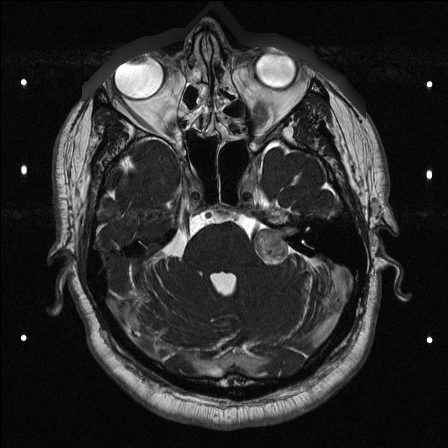
MRI through the posterior fossa, axial plane, 1.5 T. 56-year-old male patient; planning study for stereotactic radiosurgery. Anterior is up and the patient's left is on the viewer's right.
Heavily T2-weighted 3D CISS image, slice 38/80 from the bottom; slice spacing 1.5 mm.
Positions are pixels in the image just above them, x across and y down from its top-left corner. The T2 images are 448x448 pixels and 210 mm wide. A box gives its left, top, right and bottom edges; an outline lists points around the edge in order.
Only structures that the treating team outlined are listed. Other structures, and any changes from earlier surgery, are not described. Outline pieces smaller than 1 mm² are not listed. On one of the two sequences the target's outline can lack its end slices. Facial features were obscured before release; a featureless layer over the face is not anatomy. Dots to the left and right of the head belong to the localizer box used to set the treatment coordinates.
Vestibular schwannoma on the left, outline (286,259), (281,263), (273,263), (262,258), (254,248), (254,238), (257,233), (266,228), (286,231), (286,235), (281,238), (286,243), (288,247). It measures 18 x 17 mm on this slice (longest diameter and the width at right angles to it). Compared with the bright fluid it appears gray.
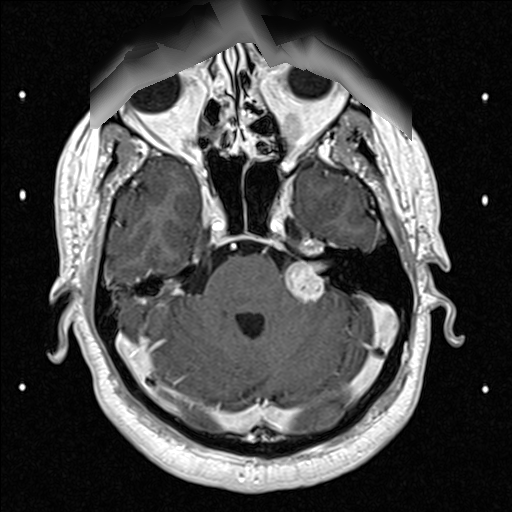
Post-gadolinium T1-weighted image at about the same level (slice 36 of 120).
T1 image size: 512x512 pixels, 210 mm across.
Tumor: outline (322,297), (317,301), (307,302), (294,296), (286,284), (286,272), (289,267), (299,261), (321,265), (322,269), (316,272), (322,278), (324,283). It measures 18 x 17 mm on this slice (longest diameter and the width at right angles to it). Enhancement is strong and mostly uniform.
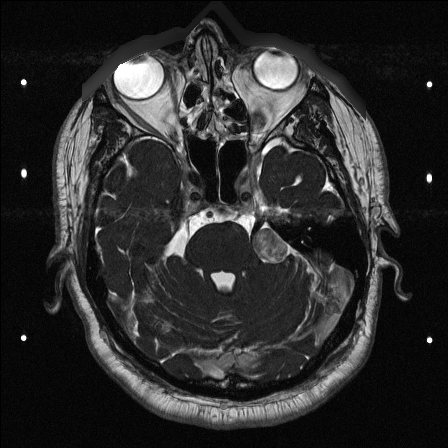
Slice 39 of 80, heavily T2-weighted 3D CISS.
Tumor: outline (284,260), (278,263), (269,263), (257,255), (253,247), (254,238), (257,231), (264,228), (271,229), (275,231), (287,245), (286,256). It measures 18 x 14 mm on this slice (longest diameter and the width at right angles to it). It is darker than the cerebrospinal fluid.
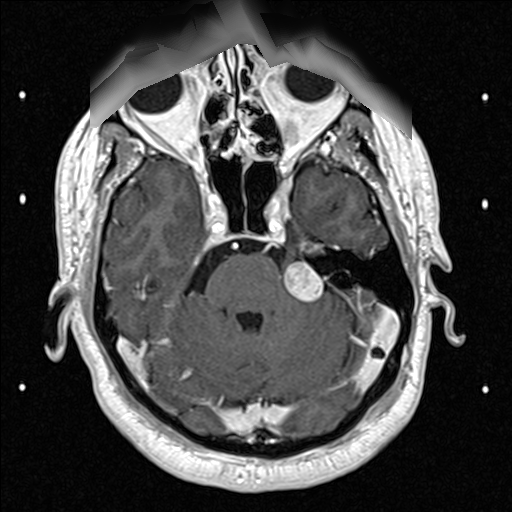
Post-gadolinium T1-weighted image at about the same level (slice 37 of 120).
Tumor: outline (291,264), (297,262), (305,262), (323,280), (322,294), (319,298), (312,302), (303,301), (289,292), (284,283), (285,273). It measures 18 x 14 mm on this slice (longest diameter and the width at right angles to it). Enhancement is strong and mostly uniform.
These levels pass through the middle part of a left vestibular schwannoma that spans 18 mm from bottom to top.